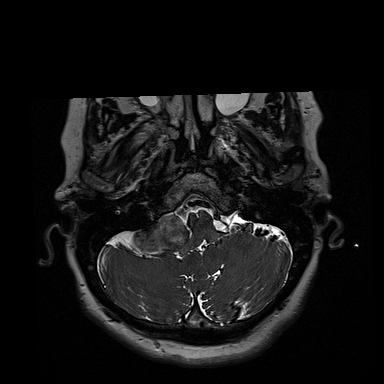
Axial MRI of the internal auditory canals at 3 T in a female patient, from routine clinical care. The patient's right is on the left of the image.
High-resolution T2-weighted (SPACE), slice 25 of 88 (counted upward, 0.5 mm apart).
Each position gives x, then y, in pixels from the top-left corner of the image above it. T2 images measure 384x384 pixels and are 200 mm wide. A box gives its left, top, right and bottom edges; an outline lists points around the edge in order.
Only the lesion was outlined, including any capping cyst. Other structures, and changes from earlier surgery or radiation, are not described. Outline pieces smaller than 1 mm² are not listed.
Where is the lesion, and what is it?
On the patient's right side there is a vestibular schwannoma: box [133, 215, 190, 253]. Longest in-plane diameter 30 mm, perpendicular width 19 mm. Compared with the bright fluid it appears gray.
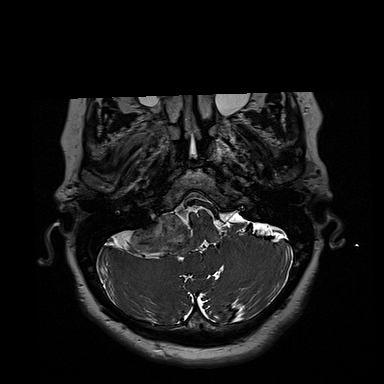
Slice 27 of 88.
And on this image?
Schwannoma, box [131, 213, 191, 254]. Longest in-plane diameter 32 mm, perpendicular width 21 mm.
These levels pass through the lower part of a right vestibular schwannoma that spans 34 mm from bottom to top.